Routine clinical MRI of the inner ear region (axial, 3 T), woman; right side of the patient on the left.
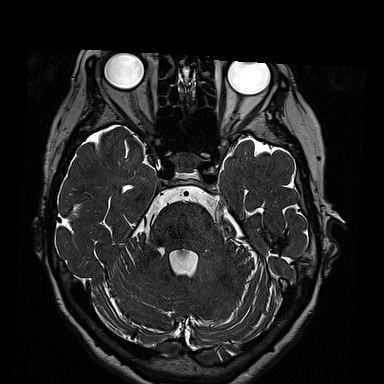
T2-weighted 3D SPACE image, slice 48/60 from the bottom; slice spacing 0.5 mm.
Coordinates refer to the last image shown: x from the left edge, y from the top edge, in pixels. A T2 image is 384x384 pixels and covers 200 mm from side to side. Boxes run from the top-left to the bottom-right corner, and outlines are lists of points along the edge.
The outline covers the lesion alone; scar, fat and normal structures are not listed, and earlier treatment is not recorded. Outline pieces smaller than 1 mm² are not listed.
On the patient's left side there is a vestibular schwannoma: outline (224 219), (223 224), (225 227), (225 232), (230 237), (236 237), (237 231), (235 230), (234 223), (231 222), (231 220). Longest in-plane diameter 11 mm, perpendicular width 6.4 mm. Compared with the bright fluid it appears gray.
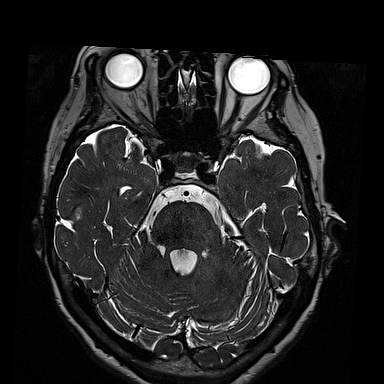
1 mm higher: slice 50/60.
Tumor: outline (224 222), (224 231), (230 236), (235 236), (235 232), (234 232), (234 229), (233 229), (232 225), (229 224), (228 222). Longest in-plane diameter 9.2 mm, perpendicular width 5.1 mm.
These levels pass through the upper part of a left vestibular schwannoma that spans 14 mm from bottom to top.